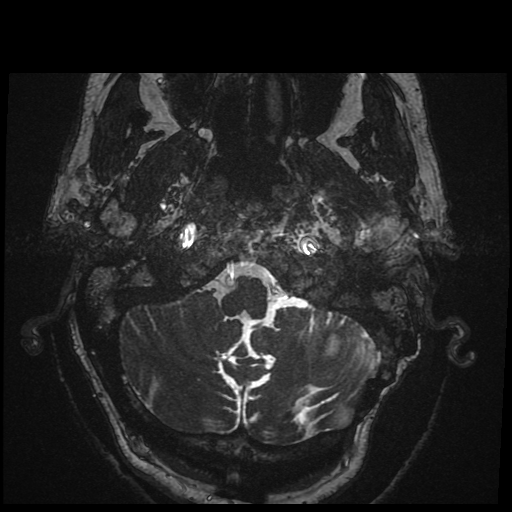
Axial MRI of the internal auditory canals at 1.5 T in a woman, from routine clinical care. The patient's right is on the left of the image.
FIESTA image, slice 9/72 from the bottom; slice spacing 0.5 mm.
Findings:
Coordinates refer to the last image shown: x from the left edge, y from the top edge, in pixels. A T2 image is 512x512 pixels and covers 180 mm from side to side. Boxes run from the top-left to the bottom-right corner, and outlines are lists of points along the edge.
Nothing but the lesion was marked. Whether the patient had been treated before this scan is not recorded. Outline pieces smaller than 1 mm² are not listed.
On the patient's left side there is a vestibular schwannoma: box left=326, top=336, right=338, bottom=352. Longest in-plane diameter 6.8 mm, perpendicular width 3.3 mm. This is the lowest slice with a tumor outline.
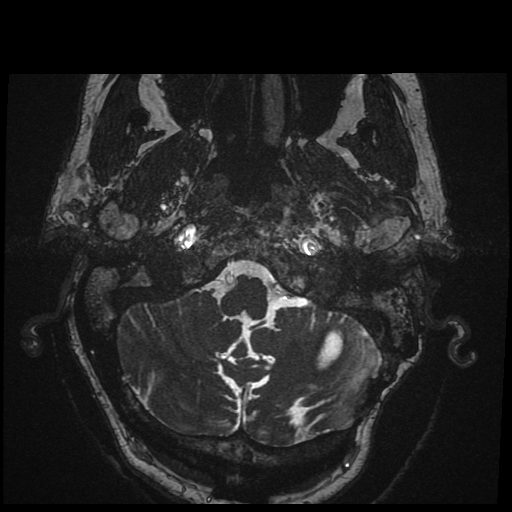
1 mm higher: slice 11/72.
Schwannoma, outline [337, 331], [331, 331], [328, 337], [326, 338], [326, 341], [324, 342], [322, 347], [322, 351], [319, 354], [318, 367], [328, 367], [329, 363], [338, 355], [342, 345], [342, 337]. Longest in-plane diameter 14 mm, perpendicular width 6.5 mm.
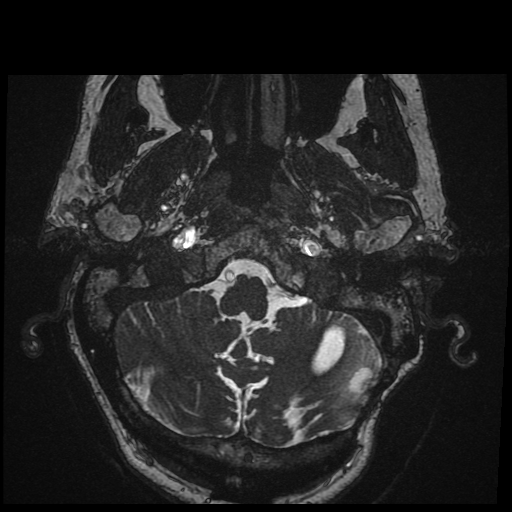
1 mm higher: slice 13/72.
Schwannoma, outline [340, 326], [330, 325], [326, 331], [324, 340], [314, 357], [313, 369], [315, 372], [325, 373], [340, 358], [346, 342], [346, 331]. Longest in-plane diameter 18 mm, perpendicular width 9 mm.
Summary:
These levels pass through the lower part of a left vestibular schwannoma that spans 30 mm from bottom to top.